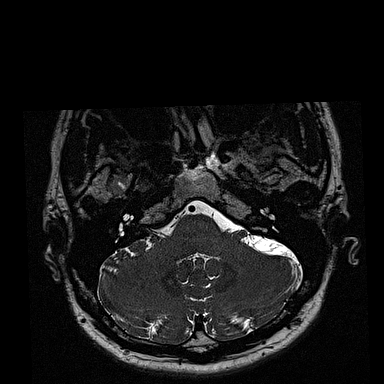
Routine clinical MRI of the inner ear region (axial, 3 T), male patient; right side of the patient on the left.
High-resolution T2-weighted (SPACE), slice 34 of 72 (counted upward, 0.5 mm apart).
Findings:
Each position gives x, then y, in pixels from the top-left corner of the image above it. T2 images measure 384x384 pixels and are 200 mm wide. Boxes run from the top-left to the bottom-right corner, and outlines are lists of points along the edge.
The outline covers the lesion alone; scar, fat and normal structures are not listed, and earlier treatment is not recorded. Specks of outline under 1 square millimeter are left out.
There is a left-sided vestibular schwannoma, box left=248, top=215, right=262, bottom=223. Longest in-plane diameter 7.7 mm, perpendicular width 4.2 mm. This slice clips the lower edge of the tumor.
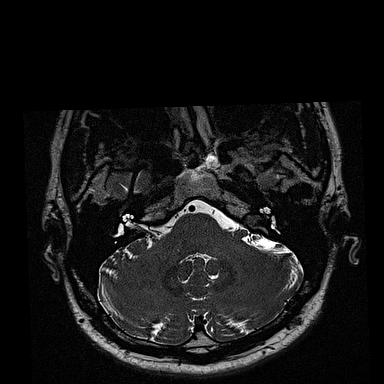
1 mm higher: slice 36/72.
Schwannoma, outline [244, 226], [245, 226], [245, 228], [249, 228], [249, 229], [253, 229], [253, 228], [258, 227], [259, 224], [264, 220], [265, 214], [254, 214], [254, 215], [248, 214], [247, 216], [245, 216]. Longest in-plane diameter 13 mm, perpendicular width 8.5 mm. It is darker than the cerebrospinal fluid.
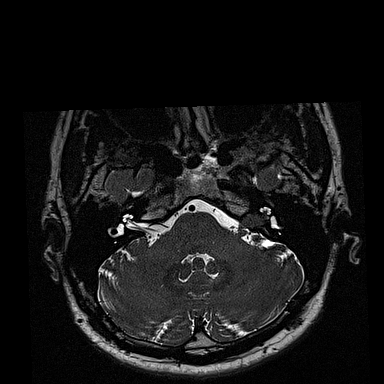
1 mm higher: slice 38/72.
Schwannoma, outline [270, 218], [267, 216], [267, 212], [264, 212], [264, 213], [251, 213], [251, 214], [248, 214], [242, 218], [242, 224], [244, 224], [244, 226], [247, 228], [257, 229], [257, 228], [264, 227], [265, 225], [267, 225], [268, 222], [270, 221]. Longest in-plane diameter 15 mm, perpendicular width 8.7 mm. Compared with the bright fluid it appears gray.
Impression:
These levels pass through the lower part of a left vestibular schwannoma that spans 6.5 mm from bottom to top.